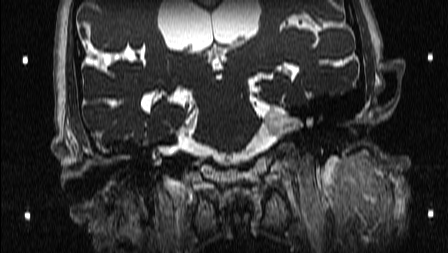
77-year-old man. Coronal views rebuilt from the axial 3D planning MRI (1.5 T), patient's right on the left.
High-resolution T2-weighted (CISS), coronal plane 1 of 3, front to back.
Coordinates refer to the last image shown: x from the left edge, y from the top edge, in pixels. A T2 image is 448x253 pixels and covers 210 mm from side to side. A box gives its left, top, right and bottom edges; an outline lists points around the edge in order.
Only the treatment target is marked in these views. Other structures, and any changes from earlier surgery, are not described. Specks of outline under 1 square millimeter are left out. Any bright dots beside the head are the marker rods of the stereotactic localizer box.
There is a left-sided vestibular schwannoma, box [265, 111, 300, 139]. Transverse 16 mm, craniocaudal 13 mm in this plane. Its signal is lower than that of CSF on this sequence.
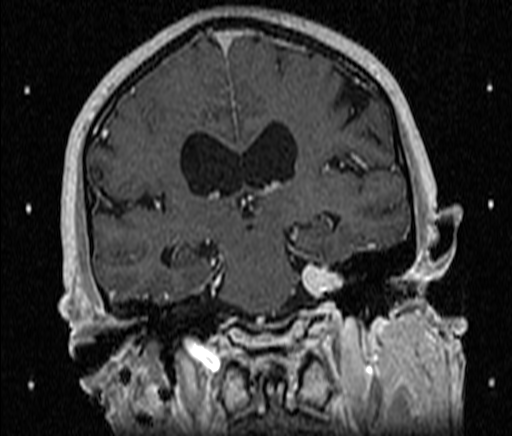
T1-weighted with contrast, same coronal plane.
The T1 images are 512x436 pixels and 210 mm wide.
Tumor: box [302, 266, 342, 298]. Transverse 16 mm, craniocaudal 13 mm in this plane. It enhances strongly and fairly evenly.
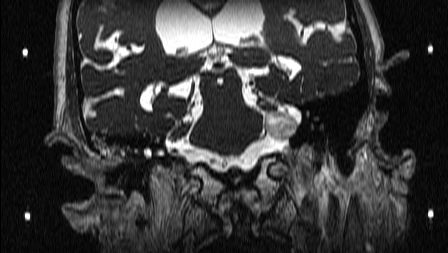
High-resolution T2-weighted (CISS), coronal plane 2 of 3, front to back.
Tumor: box [265, 111, 298, 142]. Transverse 15 mm, craniocaudal 15 mm in this plane.
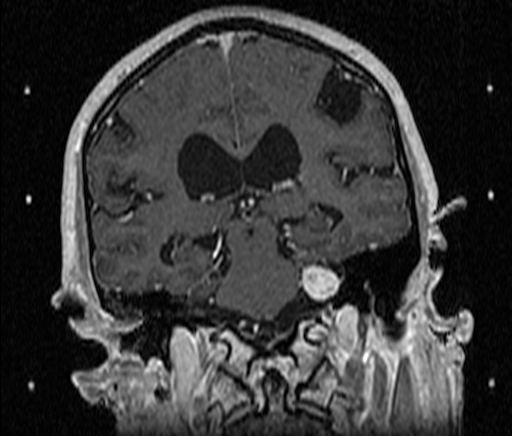
T1-weighted with contrast, same coronal plane.
Tumor: box [302, 266, 340, 301]. Transverse 16 mm, craniocaudal 14 mm in this plane.
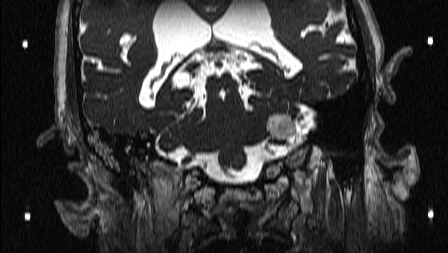
High-resolution T2-weighted (CISS), coronal plane 3 of 3, front to back.
Tumor: box [267, 114, 295, 139]. Transverse 13 mm, craniocaudal 12 mm in this plane. It is darker than the cerebrospinal fluid.
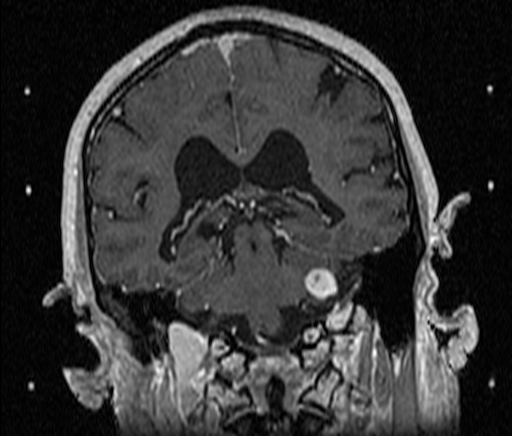
T1-weighted with contrast, same coronal plane.
Tumor: box [305, 269, 337, 298]. Transverse 13 mm, craniocaudal 12 mm in this plane. The lesion enhances.
Overall extent on T1: 17 mm transverse, 17 mm anteroposterior, 15 mm craniocaudal. Volume 1.9 cm³.